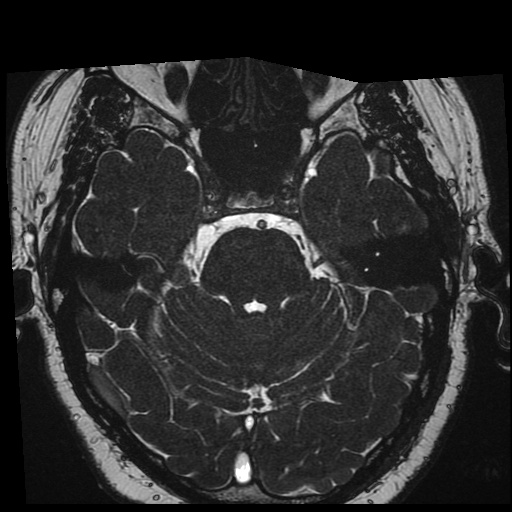
Routine clinical MRI of the inner ear region (axial, 1.5 T), male patient; right side of the patient on the left.
High-resolution T2-weighted (FIESTA) image, slice 43/64 from the bottom; slice spacing 0.5 mm.
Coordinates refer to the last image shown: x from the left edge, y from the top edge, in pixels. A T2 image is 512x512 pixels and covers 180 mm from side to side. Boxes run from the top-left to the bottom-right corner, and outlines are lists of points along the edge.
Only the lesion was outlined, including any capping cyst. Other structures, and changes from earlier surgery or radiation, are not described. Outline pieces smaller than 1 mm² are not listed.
There is a right-sided vestibular schwannoma, box {"left": 171, "top": 266, "right": 189, "bottom": 285}. On this slice it is 7.4 mm along its longest axis and 6.9 mm across. Its signal is lower than that of CSF on this sequence.
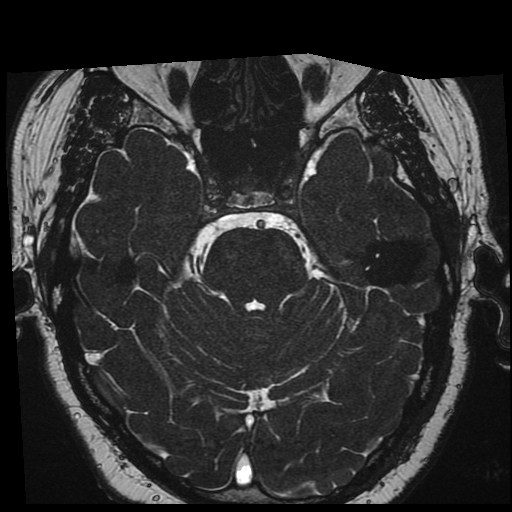
Slice 45 of 64.
The tumor on this image: box {"left": 175, "top": 269, "right": 185, "bottom": 280}. On this slice it is 4.7 mm along its longest axis and 2.8 mm across. This is the highest slice with a tumor outline.
These levels pass through the upper part of a right vestibular schwannoma that spans 16 mm from bottom to top.